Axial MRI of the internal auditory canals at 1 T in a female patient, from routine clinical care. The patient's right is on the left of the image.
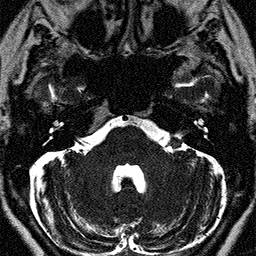
Slice 10 of 30, thin-slice T2-weighted (0.7 mm spacing, numbered from below).
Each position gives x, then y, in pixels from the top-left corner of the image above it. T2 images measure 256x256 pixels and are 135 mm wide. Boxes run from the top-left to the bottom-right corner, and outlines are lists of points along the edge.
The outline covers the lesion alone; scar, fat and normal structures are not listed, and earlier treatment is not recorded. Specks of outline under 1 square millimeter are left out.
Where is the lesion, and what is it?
Acoustic neuroma (vestibular schwannoma) on the left, box x1=168, y1=136, x2=182, y2=149. On this slice it is 7.8 mm along its longest axis and 7.3 mm across. Compared with the bright fluid it appears gray.
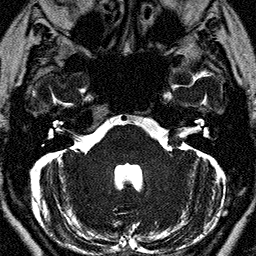
Slice 12 of 30.
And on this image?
Schwannoma, box x1=168, y1=131, x2=182, y2=147. On this slice it is 9.9 mm along its longest axis and 8.5 mm across.
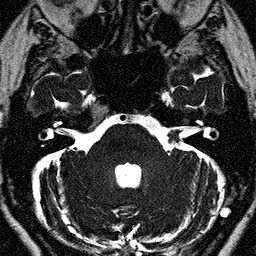
Slice 14 of 30.
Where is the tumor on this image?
Schwannoma, box x1=168, y1=130, x2=180, y2=143. On this slice it is 8.6 mm along its longest axis and 7.4 mm across. Compared with the bright fluid it appears gray.
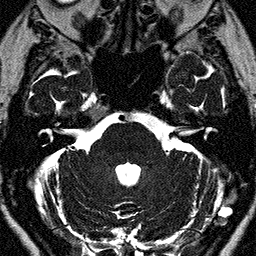
Slice 16 of 30.
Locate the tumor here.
Schwannoma, box x1=170, y1=132, x2=178, y2=138. On this slice it is 5.2 mm along its longest axis and 3.7 mm across.
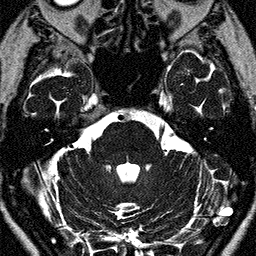
Slice 18 of 30.
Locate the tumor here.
Schwannoma, box x1=169, y1=133, x2=174, y2=137. On this slice it is 3.3 mm along its longest axis and 2.9 mm across. The tumor's outline ends on this slice.
Largest axial size 9.9 x 8.5 mm, craniocaudal extent 9.1 mm, volume 0.20 cm³ (from the T2 outlines on all slices).